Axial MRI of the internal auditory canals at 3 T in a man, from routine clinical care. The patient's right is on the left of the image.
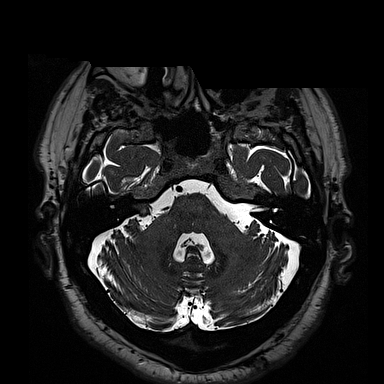
T2-weighted 3D SPACE, slice 31 of 60 (counted upward, 0.5 mm apart).
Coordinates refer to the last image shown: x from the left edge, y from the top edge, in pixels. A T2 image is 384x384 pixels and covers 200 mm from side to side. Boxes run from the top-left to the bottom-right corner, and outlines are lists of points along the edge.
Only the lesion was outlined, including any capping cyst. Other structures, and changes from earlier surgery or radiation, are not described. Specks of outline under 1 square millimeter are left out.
There is a right-sided vestibular schwannoma, outline (x=134, y=205), (x=134, y=208), (x=138, y=209), (x=139, y=214), (x=141, y=217), (x=147, y=216), (x=148, y=214), (x=150, y=214), (x=148, y=204), (x=135, y=204). Longest in-plane diameter 9.5 mm, perpendicular width 7.6 mm. Compared with the bright fluid it appears gray.
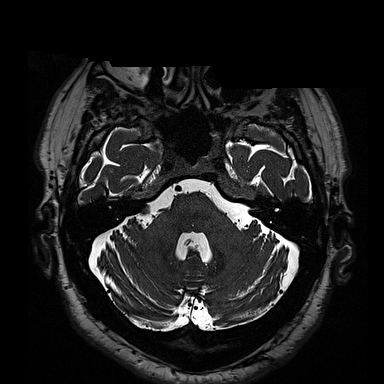
1 mm higher: slice 33/60.
Tumor: box x1=142, y1=206, x2=149, y2=214. Longest in-plane diameter 5.4 mm, perpendicular width 3.6 mm.
These levels pass through the upper part of a right vestibular schwannoma that spans 8.5 mm from bottom to top.